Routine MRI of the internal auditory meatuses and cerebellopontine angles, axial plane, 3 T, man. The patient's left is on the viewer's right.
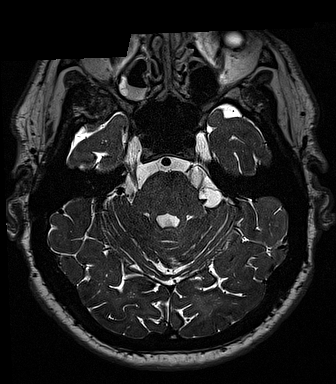
Heavily T2-weighted image, slice 43/60 from the bottom; slice spacing 0.5 mm.
FINDINGS:
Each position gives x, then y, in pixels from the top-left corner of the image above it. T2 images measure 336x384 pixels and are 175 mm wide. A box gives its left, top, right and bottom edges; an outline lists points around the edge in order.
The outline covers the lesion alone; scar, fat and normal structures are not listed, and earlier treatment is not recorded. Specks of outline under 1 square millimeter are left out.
Left acoustic neuroma (vestibular schwannoma): outline (193,170), (191,183), (193,187), (199,187), (199,199), (206,207), (214,208), (221,201), (221,193), (209,181), (206,181), (205,183), (202,183), (202,170). It measures 22 x 12 mm on this slice (longest diameter and the width at right angles to it).
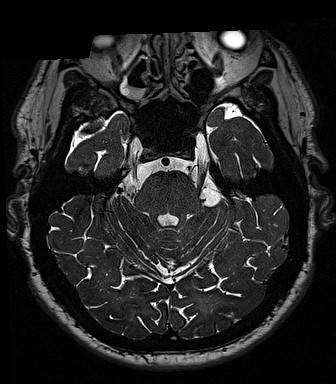
Slice 45 of 60.
The tumor on this image: 2 parts, outline (207,181), (205,183), (205,187), (203,188), (200,194), (200,199), (203,205), (210,207), (216,205), (219,202), (219,193), (215,186), (209,181); box (x1=192 y1=170 x2=197 y2=186).
IMPRESSION:
These levels pass through the upper part of the tumor, which is 20 mm tall in all.